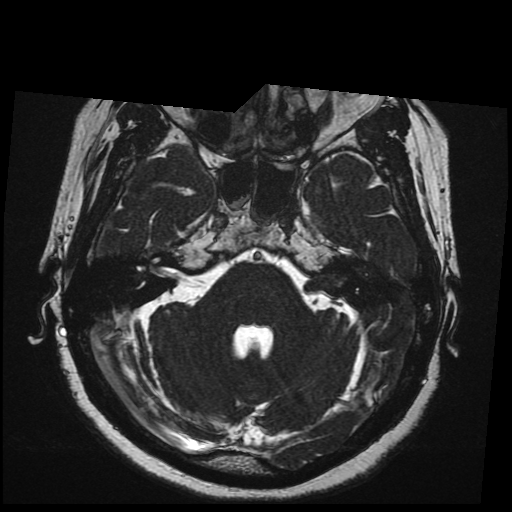
Axial MRI of the internal auditory canals at 1.5 T in a female patient, from routine clinical care. The patient's right is on the left of the image.
High-resolution T2-weighted (FIESTA) image, slice 40/64 from the bottom; slice spacing 0.5 mm.
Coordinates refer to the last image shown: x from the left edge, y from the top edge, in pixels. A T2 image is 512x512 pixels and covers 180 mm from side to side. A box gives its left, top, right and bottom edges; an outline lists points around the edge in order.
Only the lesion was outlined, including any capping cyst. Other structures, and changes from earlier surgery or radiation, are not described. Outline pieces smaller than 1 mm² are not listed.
Acoustic neuroma (vestibular schwannoma) on the left, outline [341, 277], [339, 275], [335, 275], [335, 274], [315, 275], [310, 281], [308, 281], [306, 283], [306, 285], [304, 286], [304, 291], [305, 292], [329, 292], [329, 291], [332, 291], [335, 289], [336, 284], [341, 280]. Longest in-plane diameter 14 mm, perpendicular width 7.3 mm. It is darker than the cerebrospinal fluid.
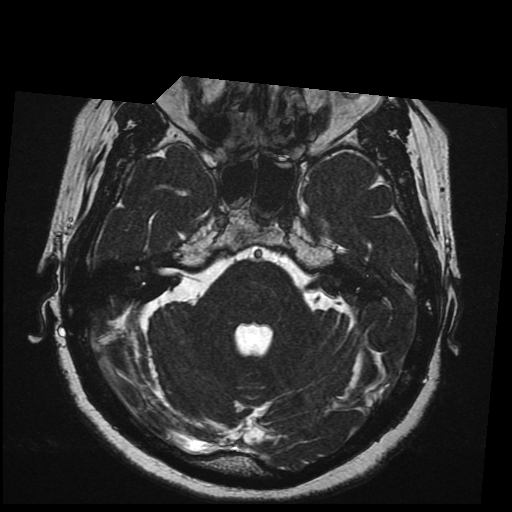
Slice 42 of 64.
The tumor on this image: outline [335, 279], [331, 276], [320, 275], [315, 280], [312, 280], [306, 286], [306, 288], [307, 289], [322, 289], [323, 287], [326, 287], [326, 286], [334, 283]. Longest in-plane diameter 11 mm, perpendicular width 4.9 mm. Compared with the bright fluid it appears gray.
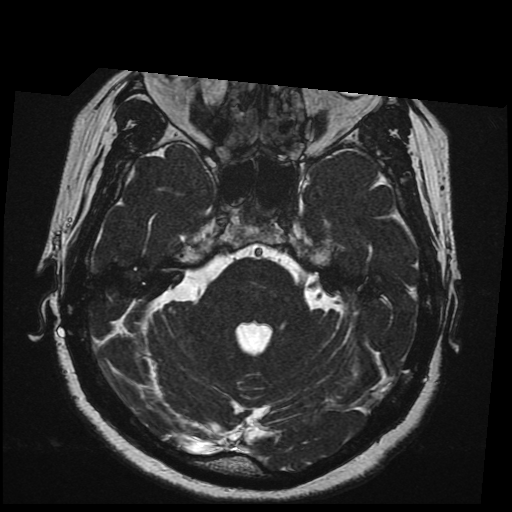
Slice 44 of 64.
The tumor on this image: box left=309, top=281, right=318, bottom=287. Longest in-plane diameter 3.7 mm, perpendicular width 1.8 mm. The tumor's outline ends on this slice.
These levels pass through the upper part of a left acoustic neuroma (vestibular schwannoma) that spans 7 mm from bottom to top.